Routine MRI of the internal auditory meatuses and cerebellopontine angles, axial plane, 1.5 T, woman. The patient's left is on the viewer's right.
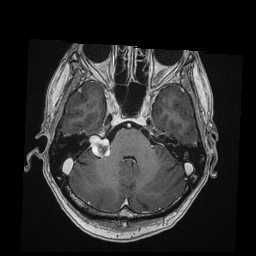
Post-gadolinium T1-weighted image, slice 36/116 from the bottom; slice spacing 1.5 mm.
FINDINGS:
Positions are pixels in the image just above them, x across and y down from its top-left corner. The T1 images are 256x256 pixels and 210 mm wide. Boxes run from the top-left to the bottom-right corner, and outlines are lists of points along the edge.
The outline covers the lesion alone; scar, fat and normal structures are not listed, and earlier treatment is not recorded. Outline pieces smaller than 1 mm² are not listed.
There is a right-sided vestibular schwannoma (acoustic neuroma), outline (90 136), (89 142), (90 142), (90 147), (92 149), (92 152), (100 158), (108 157), (110 155), (110 144), (109 144), (108 139), (106 137), (104 139), (101 139), (100 136), (98 136), (98 135). On this slice it is 22 mm along its longest axis and 17 mm across. It enhances unevenly, with darker areas inside.
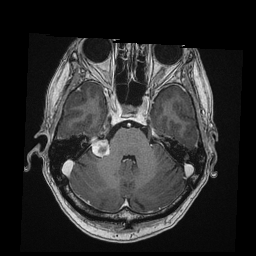
Slice 37 of 116.
Tumor: outline (91 139), (91 142), (93 143), (92 144), (92 152), (97 157), (105 157), (105 156), (110 155), (110 145), (106 139), (98 140), (97 136), (93 137). On this slice it is 20 mm along its longest axis and 16 mm across. The enhancement is patchy, and part of the lesion stays darker.
Summary:
These levels pass through the upper part of the tumor, which is 18 mm tall in all.